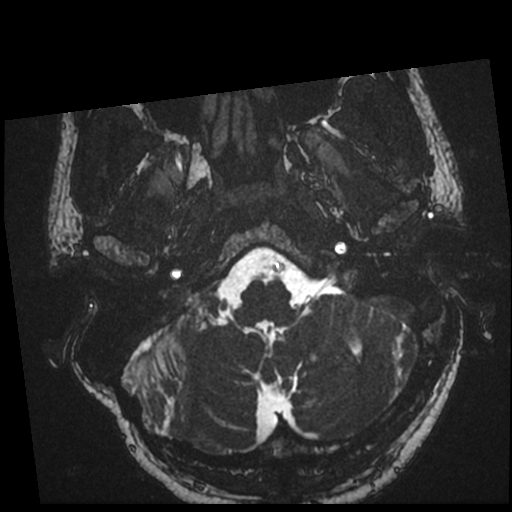
Routine clinical MRI of the inner ear region (axial, 1.5 T), man; right side of the patient on the left.
Slice 17 of 84, FIESTA (0.4 mm spacing, numbered from below).
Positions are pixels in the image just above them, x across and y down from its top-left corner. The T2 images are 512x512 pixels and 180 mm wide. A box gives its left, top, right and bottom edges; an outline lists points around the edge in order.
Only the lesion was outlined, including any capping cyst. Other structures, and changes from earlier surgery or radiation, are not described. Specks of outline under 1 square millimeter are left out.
Acoustic neuroma (vestibular schwannoma) on the right, box (x1=201 y1=321 x2=208 y2=331). On this slice it is 16 mm along its longest axis and 3 mm across.
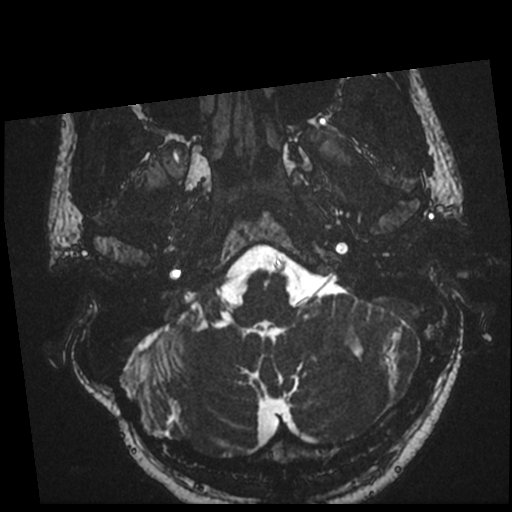
1.2 mm higher: slice 20/84.
Tumor: 2 parts, box (x1=196 y1=318 x2=209 y2=331); box (x1=214 y1=278 x2=228 y2=289).
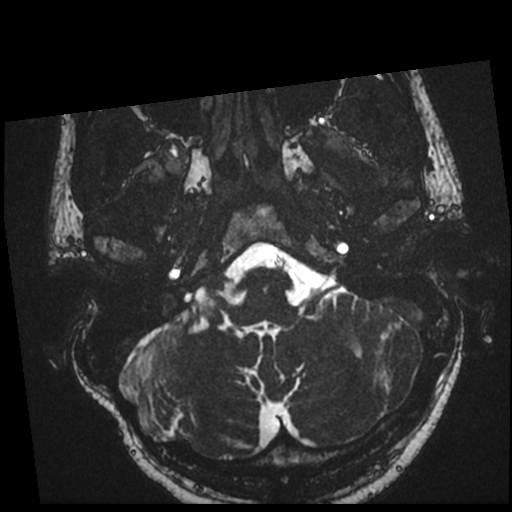
1.2 mm higher: slice 23/84.
Tumor: outline (232,278), (225,274), (209,281), (207,286), (201,286), (197,290), (195,301), (201,305), (201,316), (187,329), (188,334), (210,326), (217,304), (206,292), (222,291), (228,282), (233,282). On this slice it is 25 mm along its longest axis and 11 mm across.
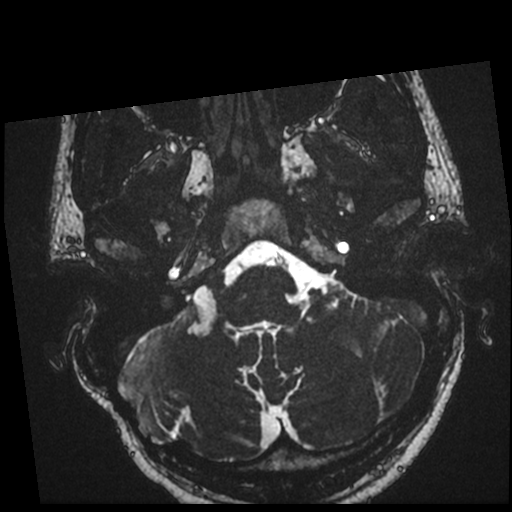
1.2 mm higher: slice 26/84.
Tumor: outline (222,272), (197,289), (193,300), (198,307), (199,315), (186,328), (186,334), (193,334), (196,338), (209,336), (218,322), (217,298), (220,292), (225,290), (225,278). On this slice it is 25 mm along its longest axis and 12 mm across.
These levels pass through the lower part of the tumor, which is 15 mm tall in all.